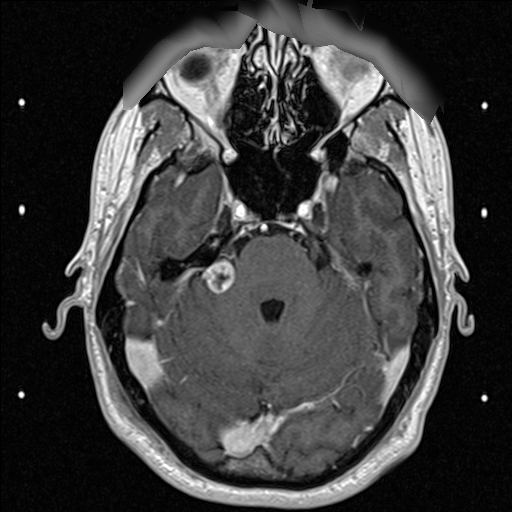
Stereotactic planning MRI (1.5 T), axial, 44-year-old male patient. Standard radiological display.
Slice 48 of 120, contrast-enhanced T1-weighted (1.5 mm spacing, numbered from below).
FINDINGS:
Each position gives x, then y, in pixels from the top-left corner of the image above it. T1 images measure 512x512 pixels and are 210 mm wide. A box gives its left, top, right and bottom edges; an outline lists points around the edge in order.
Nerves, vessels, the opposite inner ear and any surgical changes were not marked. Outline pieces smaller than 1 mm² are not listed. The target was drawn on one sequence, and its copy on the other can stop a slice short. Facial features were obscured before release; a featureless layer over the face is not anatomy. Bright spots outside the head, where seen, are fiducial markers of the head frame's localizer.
There is a right-sided acoustic neuroma (vestibular schwannoma), outline [209, 289], [206, 279], [206, 272], [210, 267], [214, 263], [224, 259], [229, 262], [235, 272], [234, 282], [231, 287], [225, 292], [219, 294]. Longest in-plane diameter 14 mm, perpendicular width 12 mm. It enhances unevenly, with darker areas inside.
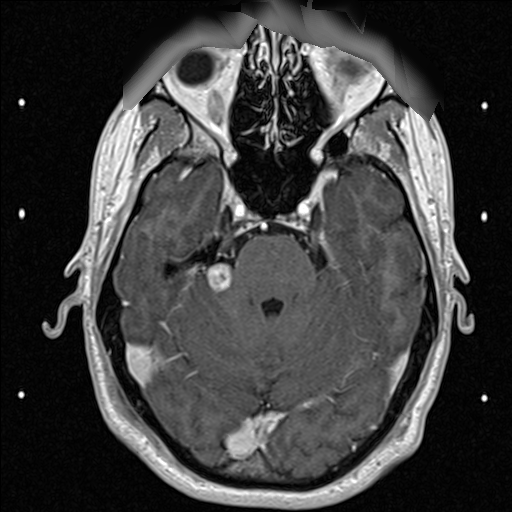
Next slice up, contrast-enhanced T1-weighted (49 of 120).
Tumor: outline [219, 292], [214, 291], [210, 286], [207, 276], [207, 272], [209, 269], [212, 266], [219, 264], [224, 264], [230, 267], [232, 280], [229, 287], [225, 290]. Longest in-plane diameter 12 mm, perpendicular width 11 mm. It is bright after contrast.
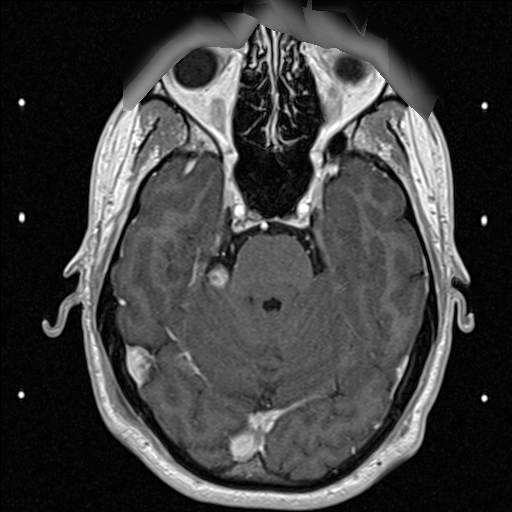
Next slice up, contrast-enhanced T1-weighted (50 of 120).
Tumor: outline [224, 286], [218, 288], [211, 284], [209, 275], [211, 272], [220, 268], [224, 269], [228, 276], [228, 280]. Longest in-plane diameter 8.4 mm, perpendicular width 7.8 mm.
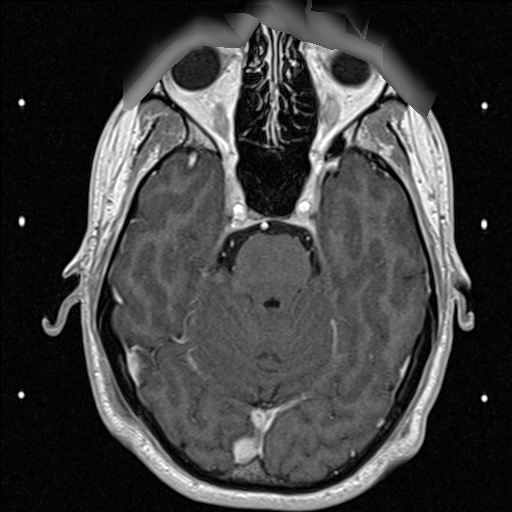
Next slice up, contrast-enhanced T1-weighted (51 of 120).
Tumor: box left=218, top=276, right=221, bottom=280. Longest in-plane diameter 1.6 mm, perpendicular width 1.5 mm. The tumor's outline ends on this slice.
Impression:
These levels pass through the upper part of a right acoustic neuroma (vestibular schwannoma) that spans 20 mm from bottom to top.